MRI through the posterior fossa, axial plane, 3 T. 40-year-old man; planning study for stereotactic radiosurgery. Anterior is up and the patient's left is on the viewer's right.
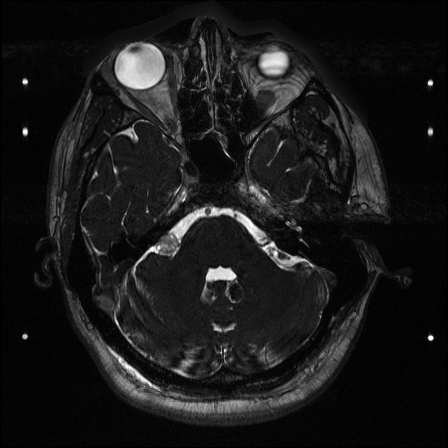
Heavily T2-weighted 3D CISS, slice 28 of 80 (counted upward, 1.5 mm apart).
FINDINGS:
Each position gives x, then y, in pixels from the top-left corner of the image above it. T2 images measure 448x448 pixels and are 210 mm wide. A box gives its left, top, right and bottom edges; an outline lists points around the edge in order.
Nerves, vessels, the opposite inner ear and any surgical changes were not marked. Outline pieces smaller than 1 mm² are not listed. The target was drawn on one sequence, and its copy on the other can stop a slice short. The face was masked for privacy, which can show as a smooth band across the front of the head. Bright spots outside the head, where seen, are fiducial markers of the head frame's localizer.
On the patient's right side there is an acoustic neuroma (vestibular schwannoma): box (x1=156 y1=234 x2=178 y2=255). Longest in-plane diameter 11 mm, perpendicular width 9.5 mm. It is darker than the cerebrospinal fluid.
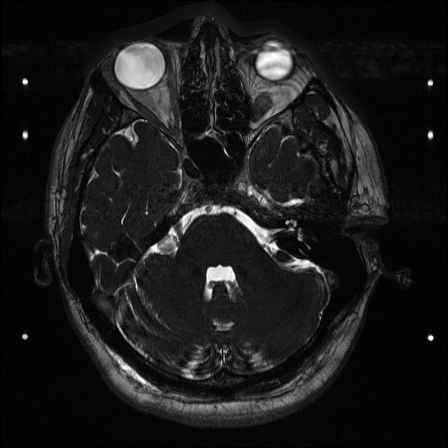
Next slice up, heavily T2-weighted 3D CISS (29 of 80).
Tumor: box (x1=157 y1=235 x2=177 y2=254). Longest in-plane diameter 10 mm, perpendicular width 7.8 mm.
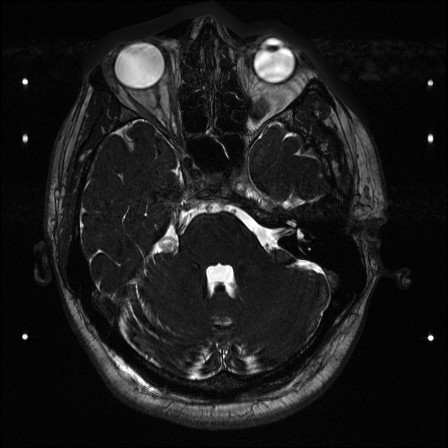
Next slice up, heavily T2-weighted 3D CISS (30 of 80).
Tumor: box (x1=159 y1=238 x2=175 y2=252). Longest in-plane diameter 7.8 mm, perpendicular width 6.8 mm.
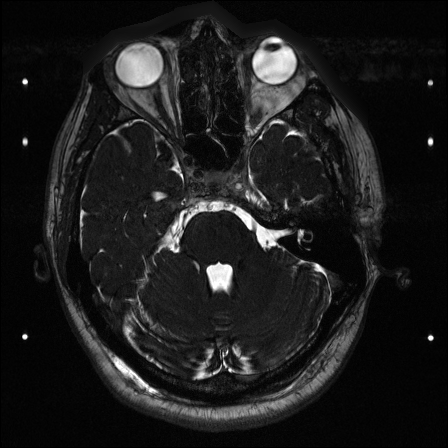
Next slice up, heavily T2-weighted 3D CISS (31 of 80).
Tumor: box (x1=164 y1=241 x2=170 y2=248). Longest in-plane diameter 3.3 mm, perpendicular width 2.5 mm.
Summary:
These levels pass through the upper part of the tumor, which is 14 mm tall in all.